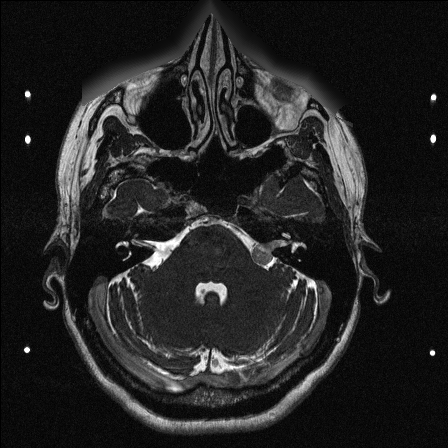
Stereotactic planning MRI (1.5 T), axial, 63-year-old woman. Standard radiological display.
CISS image, slice 33/80 from the bottom; slice spacing 1 mm.
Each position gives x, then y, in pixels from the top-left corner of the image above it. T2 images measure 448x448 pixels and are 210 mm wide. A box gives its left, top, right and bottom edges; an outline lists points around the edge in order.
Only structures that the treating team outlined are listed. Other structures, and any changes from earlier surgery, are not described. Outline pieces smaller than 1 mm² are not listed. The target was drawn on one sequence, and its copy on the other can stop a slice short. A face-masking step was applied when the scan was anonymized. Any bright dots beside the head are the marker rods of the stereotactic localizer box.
Acoustic neuroma (vestibular schwannoma) on the left, outline [280,246], [272,252], [273,256], [272,259], [267,264], [259,264], [254,261], [252,256], [253,251], [255,246], [258,244], [273,241], [278,242]. On this slice it is 14 mm along its longest axis and 10 mm across. Its signal is lower than that of CSF on this sequence.
Left cochlea: box {"left": 282, "top": 233, "right": 291, "bottom": 239}.
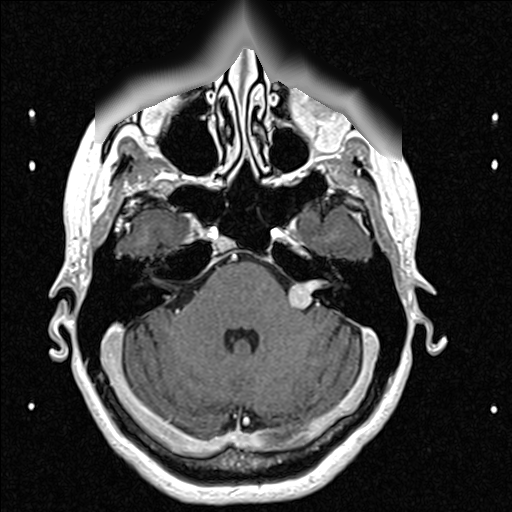
The matching contrast-enhanced T1-weighted 3D gradient-echo slice (43 of 160).
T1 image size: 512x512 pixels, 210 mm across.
Tumor: outline [290,305], [288,299], [289,295], [292,286], [295,284], [305,283], [313,280], [317,281], [320,283], [320,287], [314,290], [311,294], [312,298], [311,302], [304,309], [293,307]. On this slice it is 15 mm along its longest axis and 10 mm across. Enhancement is strong and mostly uniform.
Left cochlea: box {"left": 322, "top": 272, "right": 331, "bottom": 279}.
This level passes through the middle part of a left acoustic neuroma (vestibular schwannoma) that spans 10 mm from bottom to top.
At their closest over all slices, the outlines of the tumor and the cochlea are 2.9 mm apart.